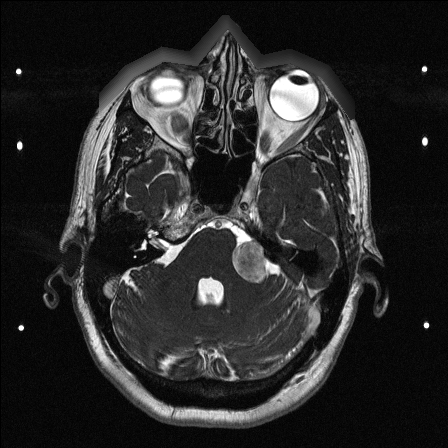
Axial MRI of the head at 1.5 T in a 66-year-old female patient, acquired for Gamma Knife radiosurgery planning. The patient's right is on the left of the image.
Slice 32 of 80, CISS (1.5 mm spacing, numbered from below).
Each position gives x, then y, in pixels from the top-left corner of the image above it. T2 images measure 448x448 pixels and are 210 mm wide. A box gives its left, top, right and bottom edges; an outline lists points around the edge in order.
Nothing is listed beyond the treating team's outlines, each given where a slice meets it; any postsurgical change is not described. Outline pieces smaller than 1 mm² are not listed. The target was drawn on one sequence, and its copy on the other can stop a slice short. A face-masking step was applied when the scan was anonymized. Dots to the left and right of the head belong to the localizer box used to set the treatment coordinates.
Vestibular schwannoma on the left, outline (263, 281), (259, 283), (248, 282), (241, 278), (234, 271), (232, 263), (233, 251), (237, 245), (249, 241), (260, 244), (264, 249), (266, 267). On this slice it is 21 mm along its longest axis and 17 mm across. Its signal is lower than that of CSF on this sequence.
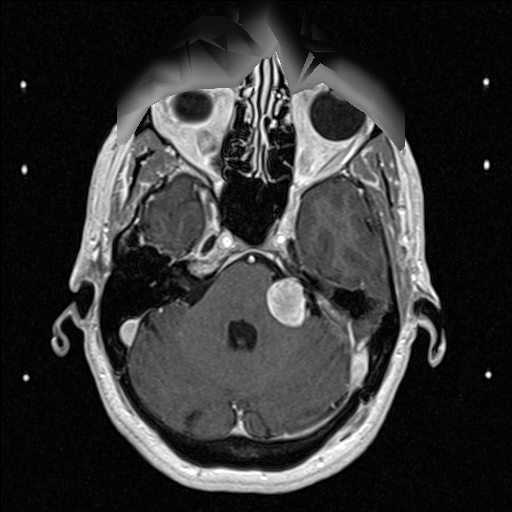
The matching contrast-enhanced T1-weighted slice (42 of 120).
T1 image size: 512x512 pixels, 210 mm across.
Tumor: outline (303, 324), (298, 326), (285, 326), (278, 321), (270, 313), (266, 304), (267, 290), (273, 283), (286, 278), (298, 282), (303, 287), (306, 309). On this slice it is 21 mm along its longest axis and 17 mm across. It enhances strongly and fairly evenly.
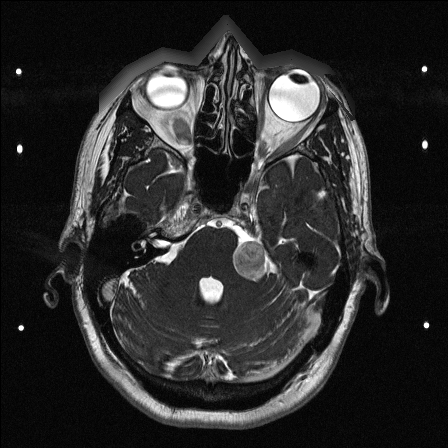
Slice 33 of 80, CISS.
Tumor: outline (258, 243), (264, 252), (264, 274), (260, 279), (254, 282), (245, 279), (236, 272), (232, 261), (232, 254), (237, 246), (243, 242). On this slice it is 20 mm along its longest axis and 16 mm across. It is darker than the cerebrospinal fluid.
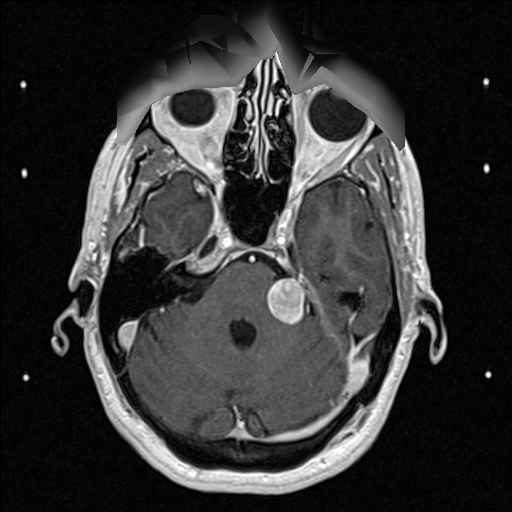
The matching contrast-enhanced T1-weighted slice (43 of 120).
Tumor: outline (295, 279), (303, 291), (304, 301), (302, 319), (292, 326), (275, 318), (271, 314), (266, 301), (267, 294), (274, 283), (283, 278). On this slice it is 20 mm along its longest axis and 16 mm across. The lesion enhances fairly homogeneously.
These levels pass through the upper part of a left vestibular schwannoma that spans 21 mm from bottom to top.